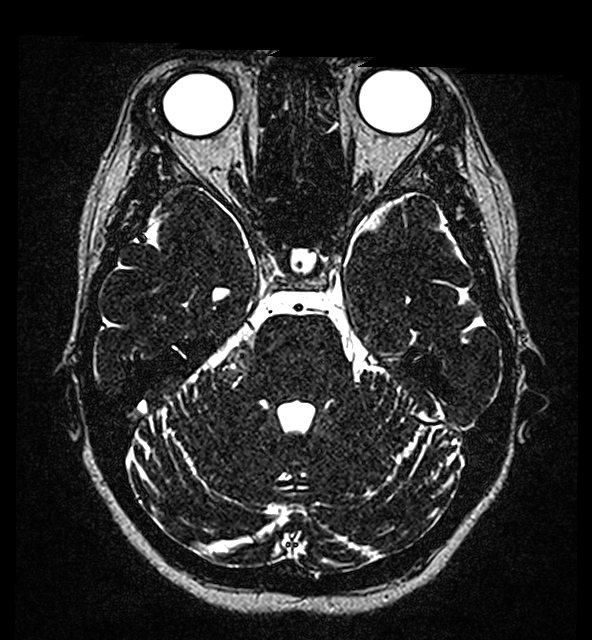
Routine clinical MRI of the inner ear region (axial, 1.5 T), woman; right side of the patient on the left.
Heavily T2-weighted image, slice 46/72 from the bottom; slice spacing 0.6 mm.
FINDINGS:
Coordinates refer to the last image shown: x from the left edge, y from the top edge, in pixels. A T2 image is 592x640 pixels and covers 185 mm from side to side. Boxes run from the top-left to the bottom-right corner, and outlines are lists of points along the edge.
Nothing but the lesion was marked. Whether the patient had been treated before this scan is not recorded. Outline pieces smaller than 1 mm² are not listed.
On the patient's right side there is a vestibular schwannoma (acoustic neuroma): outline [248,343], [240,343], [238,348], [232,350], [218,364], [215,370], [215,375], [221,383], [231,384], [240,379], [245,368], [248,366], [251,360], [251,353], [249,351]. Longest in-plane diameter 15 mm, perpendicular width 8.3 mm. Its signal is lower than that of CSF on this sequence.
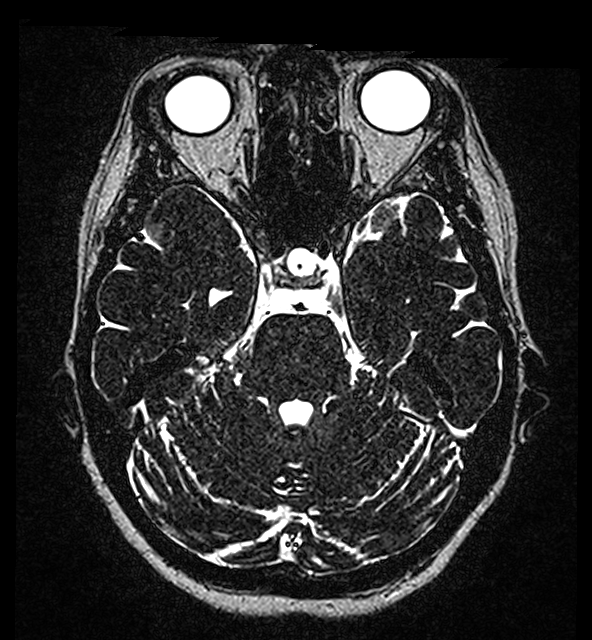
Slice 48 of 72, 1.2 mm higher.
Schwannoma, outline [250,357], [243,352], [236,353], [235,359], [233,362], [221,366], [221,368], [220,368], [221,375], [227,379], [234,378], [235,373], [237,370], [245,369], [248,366], [250,366], [250,364], [251,364]. Longest in-plane diameter 11 mm, perpendicular width 6.3 mm.
IMPRESSION:
These levels pass through the upper part of the tumor, which is 13 mm tall in all.